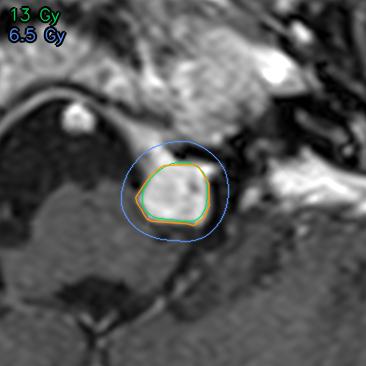
Radiosurgery plan review: outlines and dose lines on magnified axial MRI, field 50 mm wide, radiological orientation. 68-year-old male patient.
Contrast-enhanced T1-weighted, lower part of the target.
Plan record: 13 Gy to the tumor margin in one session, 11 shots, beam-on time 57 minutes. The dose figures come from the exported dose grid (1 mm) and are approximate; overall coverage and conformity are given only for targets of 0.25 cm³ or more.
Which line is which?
The orange line is the outline of the target, a left vestibular schwannoma. The green line is the prescription isodose, 13 Gy, and the blue line is half of it, 6.5 Gy. On this slice about 90% of the target is inside the prescription isodose.
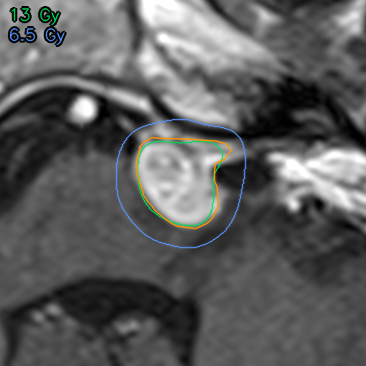
Contrast-enhanced T1-weighted, largest cross-section of the target.
On this slice about 91% of the target is inside the prescription isodose.
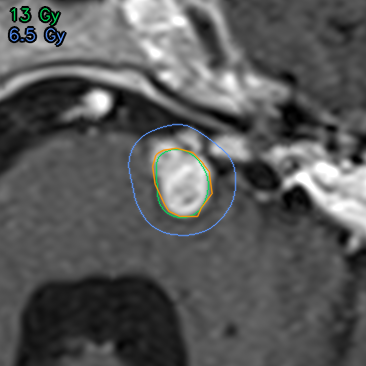
Upper level, contrast-enhanced T1-weighted.
On this slice about 94% of the target is inside the prescription isodose.
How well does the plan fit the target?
The 13 Gy line is the 54% isodose (maximum about 24 Gy). It encloses 0.96 cm³ and covers about 92% of the 0.99 cm³ target, with selectivity near 0.95, a Paddick index near 0.88 and a gradient index near 2.8.